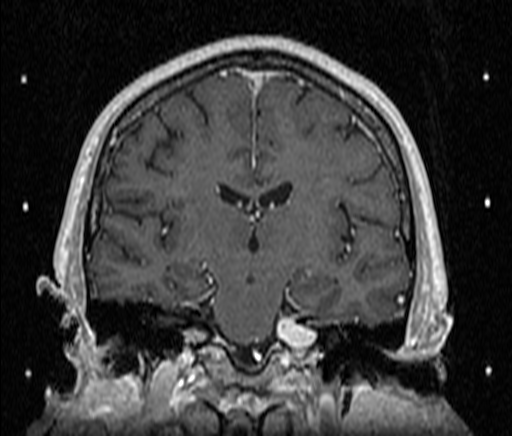
55-year-old man. Coronal views rebuilt from the axial 3D planning MRI (1.5 T), patient's right on the left.
Coronal view 1/3 (anterior first), T1-weighted with contrast.
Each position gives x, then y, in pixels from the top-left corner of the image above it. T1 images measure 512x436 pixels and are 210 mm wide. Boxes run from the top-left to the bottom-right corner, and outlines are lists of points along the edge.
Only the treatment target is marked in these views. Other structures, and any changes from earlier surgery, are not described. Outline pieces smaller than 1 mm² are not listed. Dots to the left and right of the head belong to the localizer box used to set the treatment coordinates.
On the patient's left side there is an acoustic neuroma (vestibular schwannoma): box [277, 317, 317, 349]. Transverse 16 mm, craniocaudal 13 mm in this plane. The lesion enhances fairly homogeneously.
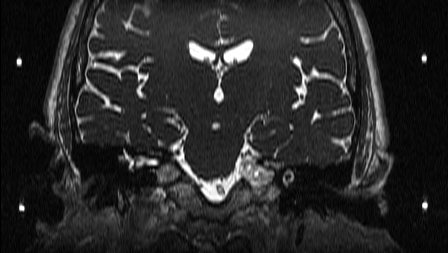
The same plane, heavily T2-weighted 3D CISS.
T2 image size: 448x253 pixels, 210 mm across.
Tumor: box [240, 159, 275, 186]. Transverse 16 mm, craniocaudal 13 mm in this plane.
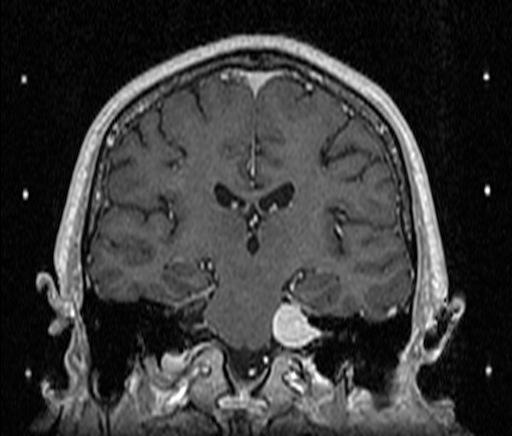
Coronal view 2/3 (anterior first), T1-weighted with contrast.
Tumor: box [272, 303, 322, 349]. Transverse 21 mm, craniocaudal 19 mm in this plane.
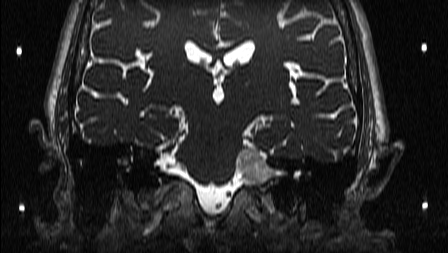
The same plane, heavily T2-weighted 3D CISS.
Tumor: box [235, 146, 279, 186]. Transverse 21 mm, craniocaudal 19 mm in this plane. It is darker than the cerebrospinal fluid.
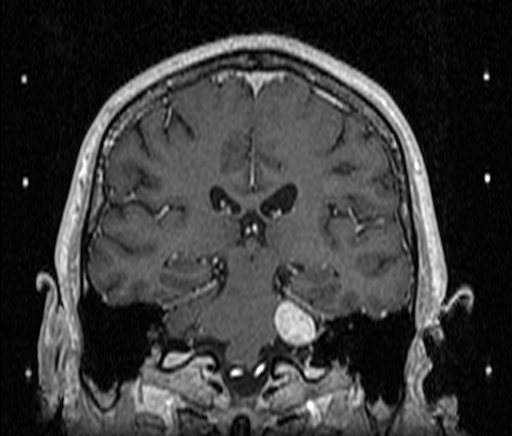
Coronal view 3/3 (anterior first), T1-weighted with contrast.
Tumor: box [274, 302, 316, 346]. Transverse 17 mm, craniocaudal 18 mm in this plane. It enhances strongly and fairly evenly.
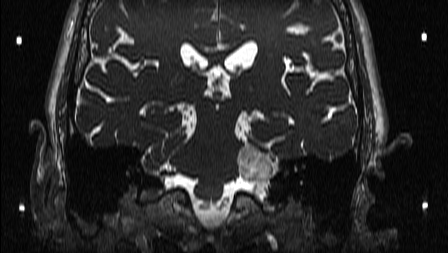
The same plane, heavily T2-weighted 3D CISS.
Tumor: box [237, 145, 274, 184]. Transverse 17 mm, craniocaudal 18 mm in this plane.
From the outlines on all axial T1 slices, the tumor spans 22 mm from side to side, 20 mm from front to back and 20 mm from bottom to top; its volume is 3.3 cm³.